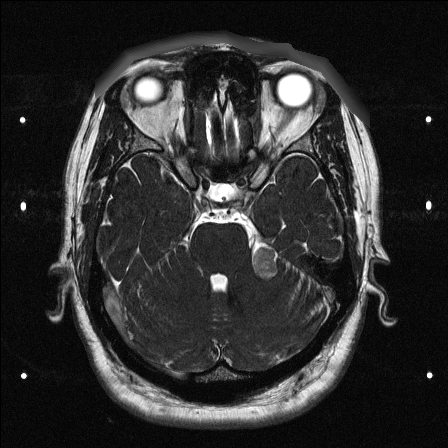
Stereotactic planning MRI (1.5 T), axial, 52-year-old woman. Standard radiological display.
Slice 36 of 80, thin-slice T2-weighted CISS (1.5 mm spacing, numbered from below).
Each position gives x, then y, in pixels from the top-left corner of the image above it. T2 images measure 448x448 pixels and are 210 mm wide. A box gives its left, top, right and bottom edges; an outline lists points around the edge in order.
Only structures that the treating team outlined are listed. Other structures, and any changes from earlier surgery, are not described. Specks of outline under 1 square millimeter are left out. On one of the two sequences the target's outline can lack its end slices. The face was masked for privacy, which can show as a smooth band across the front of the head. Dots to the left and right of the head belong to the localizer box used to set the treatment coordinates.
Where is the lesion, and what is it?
Vestibular schwannoma on the left, outline [268, 278], [264, 277], [257, 274], [253, 266], [253, 258], [258, 250], [260, 248], [268, 248], [274, 252], [274, 258], [277, 268], [277, 273]. Longest in-plane diameter 14 mm, perpendicular width 11 mm. Its signal is lower than that of CSF on this sequence.
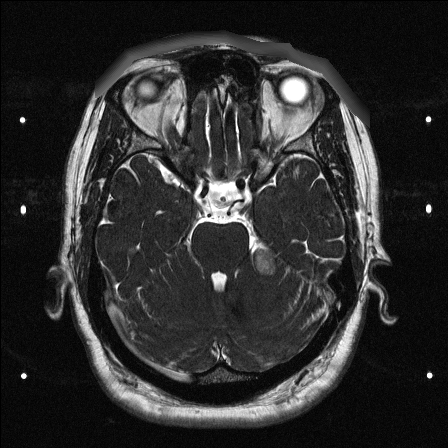
Thin-slice T2-weighted CISS, one slice higher (37/80).
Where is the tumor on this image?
Tumor: outline [271, 273], [263, 273], [258, 270], [255, 264], [256, 258], [257, 253], [261, 250], [269, 250], [272, 253], [275, 267], [274, 271]. Longest in-plane diameter 12 mm, perpendicular width 9.4 mm.
These levels pass through the upper part of the tumor, which is 20 mm tall in all.